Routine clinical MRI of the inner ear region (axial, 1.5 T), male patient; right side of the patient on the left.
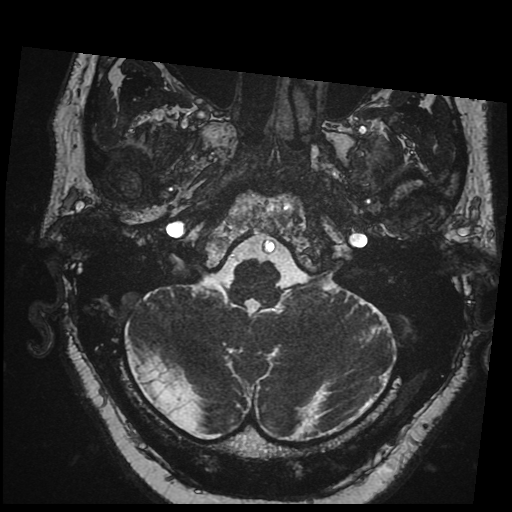
FIESTA image, slice 12/64 from the bottom; slice spacing 0.5 mm.
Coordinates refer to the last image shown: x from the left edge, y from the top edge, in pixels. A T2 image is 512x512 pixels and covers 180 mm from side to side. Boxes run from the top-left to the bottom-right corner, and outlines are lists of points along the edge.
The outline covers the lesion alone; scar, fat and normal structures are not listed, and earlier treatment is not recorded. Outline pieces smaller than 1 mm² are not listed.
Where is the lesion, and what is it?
Vestibular schwannoma on the left, box x1=283, y1=288, x2=331, y2=311. On this slice it is 17 mm along its longest axis and 8.5 mm across. Its signal is lower than that of CSF on this sequence.
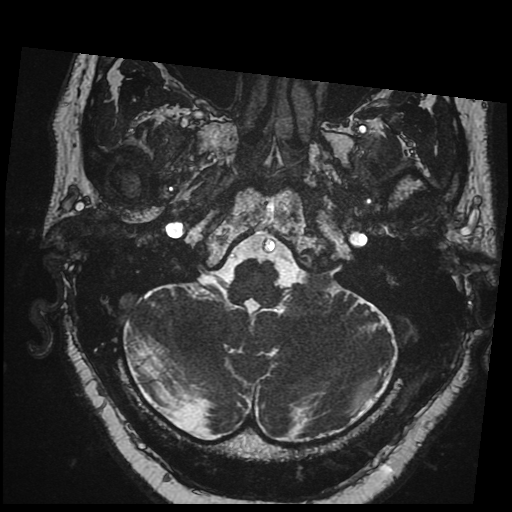
Slice 14 of 64, 1 mm higher.
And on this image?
Tumor: box x1=288, y1=273, x2=331, y2=315. On this slice it is 18 mm along its longest axis and 14 mm across. Its signal is lower than that of CSF on this sequence.
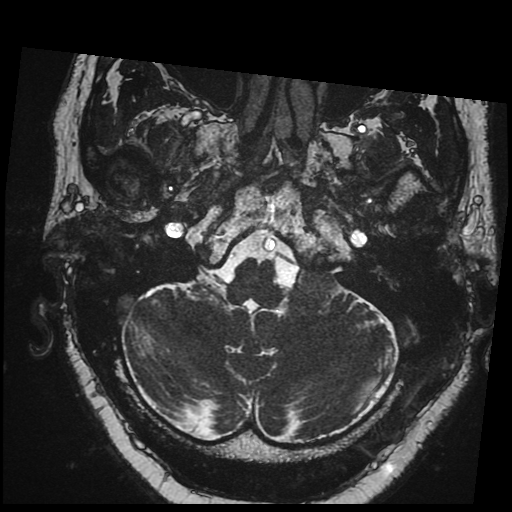
Slice 16 of 64, 1 mm higher.
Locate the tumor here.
Tumor: box x1=289, y1=270, x2=338, y2=320. On this slice it is 21 mm along its longest axis and 15 mm across. Its signal is lower than that of CSF on this sequence.
These levels pass through the lower part of a left vestibular schwannoma that spans 26 mm from bottom to top.